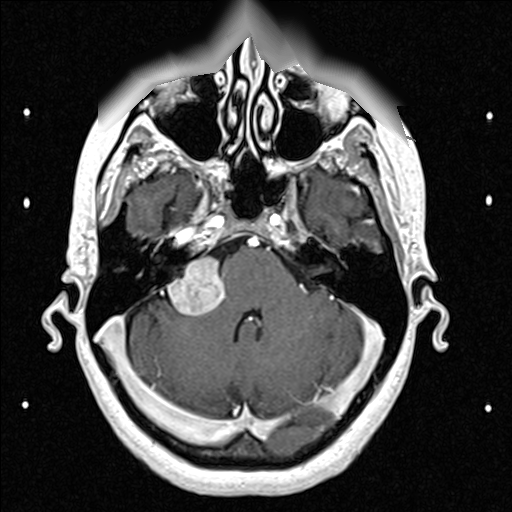
64-year-old woman. Axial 1.5 T MRI through the skull base and posterior fossa, done to plan Gamma Knife treatment; right side of the patient on the left.
Contrast-enhanced T1-weighted 3D gradient-echo image, slice 32/120 from the bottom; slice spacing 1.5 mm.
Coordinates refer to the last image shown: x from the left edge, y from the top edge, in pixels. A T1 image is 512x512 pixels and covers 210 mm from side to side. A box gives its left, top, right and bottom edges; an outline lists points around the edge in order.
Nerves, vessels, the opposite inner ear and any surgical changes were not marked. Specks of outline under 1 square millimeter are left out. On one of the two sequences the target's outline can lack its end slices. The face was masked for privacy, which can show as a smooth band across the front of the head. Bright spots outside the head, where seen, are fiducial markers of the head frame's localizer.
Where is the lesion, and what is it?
There is a right-sided acoustic neuroma (vestibular schwannoma), box (x1=167 y1=258 x2=225 y2=316). It measures 26 x 22 mm on this slice (longest diameter and the width at right angles to it). It enhances strongly and fairly evenly.
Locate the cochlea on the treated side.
Right cochlea: box (x1=154 y1=254 x2=166 y2=263).
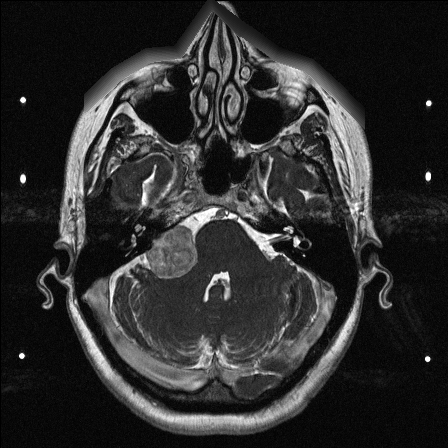
Heavily T2-weighted 3D CISS image at about the same level (slice 31 of 80).
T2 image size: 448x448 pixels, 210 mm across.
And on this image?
Tumor: box (x1=147 y1=227 x2=197 y2=278). It measures 26 x 21 mm on this slice (longest diameter and the width at right angles to it). Compared with the bright fluid it appears gray.
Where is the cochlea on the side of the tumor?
Right cochlea: box (x1=135 y1=224 x2=145 y2=232).
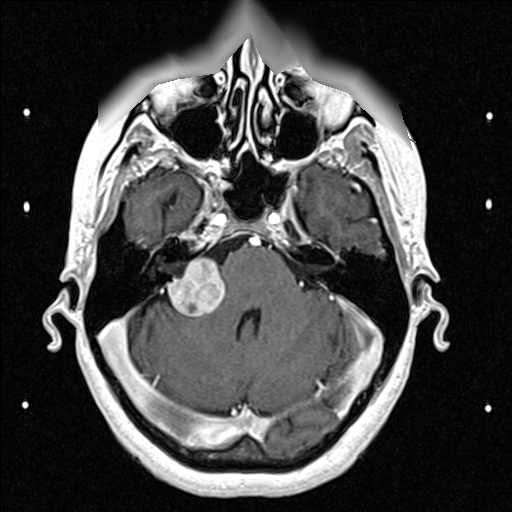
Contrast-enhanced T1-weighted 3D gradient-echo, one slice higher (33/120).
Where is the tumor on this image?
Tumor: box (x1=167 y1=259 x2=225 y2=316). It measures 25 x 21 mm on this slice (longest diameter and the width at right angles to it). It is bright after contrast.
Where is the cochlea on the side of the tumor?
Right cochlea: box (x1=155 y1=255 x2=166 y2=263).
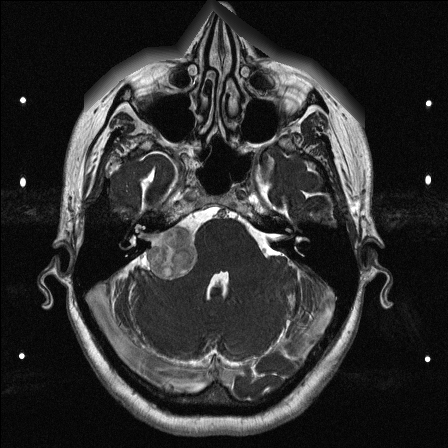
Heavily T2-weighted 3D CISS image at about the same level (slice 32 of 80).
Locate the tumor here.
Tumor: box (x1=146 y1=228 x2=197 y2=278). It measures 25 x 21 mm on this slice (longest diameter and the width at right angles to it).
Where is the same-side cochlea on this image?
Right cochlea: box (x1=135 y1=224 x2=145 y2=233).
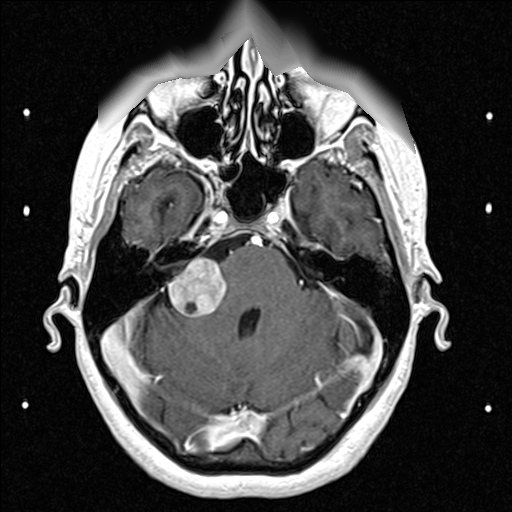
Contrast-enhanced T1-weighted 3D gradient-echo, one slice higher (34/120).
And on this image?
Tumor: box (x1=168 y1=258 x2=226 y2=317). It measures 25 x 22 mm on this slice (longest diameter and the width at right angles to it). It is bright after contrast.
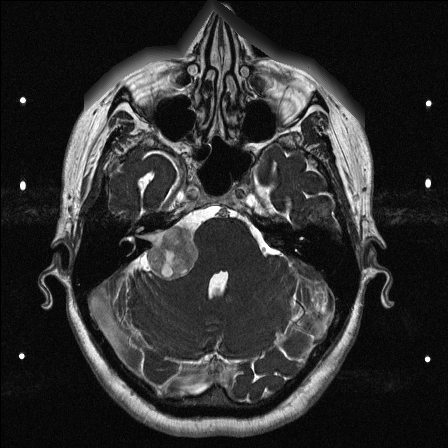
Heavily T2-weighted 3D CISS image at about the same level (slice 33 of 80).
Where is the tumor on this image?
Tumor: box (x1=147 y1=228 x2=198 y2=279). It measures 25 x 22 mm on this slice (longest diameter and the width at right angles to it).
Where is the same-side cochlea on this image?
Right cochlea: box (x1=137 y1=227 x2=144 y2=232).
Largest axial size 26 x 22 mm, craniocaudal extent 22 mm, volume 6.0 cm³ (from the T1 outlines on all slices).
At their closest over all slices, the outlines of the tumor and the cochlea are 8.8 mm apart.